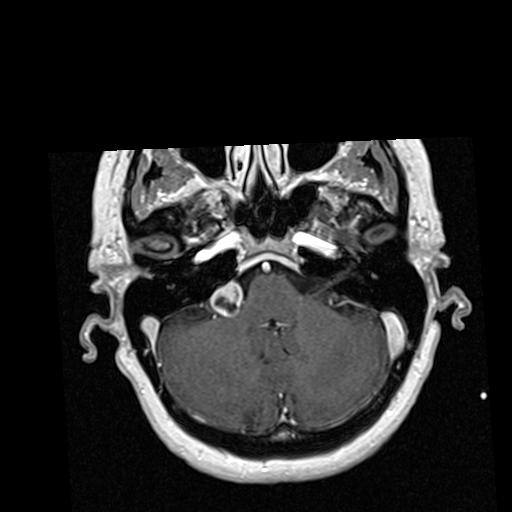
Axial MRI of the internal auditory canals at 1.5 T in a female patient, from routine clinical care. The patient's right is on the left of the image.
Contrast-enhanced T1-weighted, slice 35 of 120 (counted upward, 1.5 mm apart).
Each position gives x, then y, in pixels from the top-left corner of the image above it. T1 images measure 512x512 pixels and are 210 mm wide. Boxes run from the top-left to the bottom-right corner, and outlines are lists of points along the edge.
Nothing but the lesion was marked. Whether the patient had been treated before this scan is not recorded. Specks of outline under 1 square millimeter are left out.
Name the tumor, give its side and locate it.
There is a right-sided vestibular schwannoma, box (x1=209 y1=280 x2=244 y2=317). It measures 16 x 14 mm on this slice (longest diameter and the width at right angles to it). Much of its interior does not enhance and looks cystic.
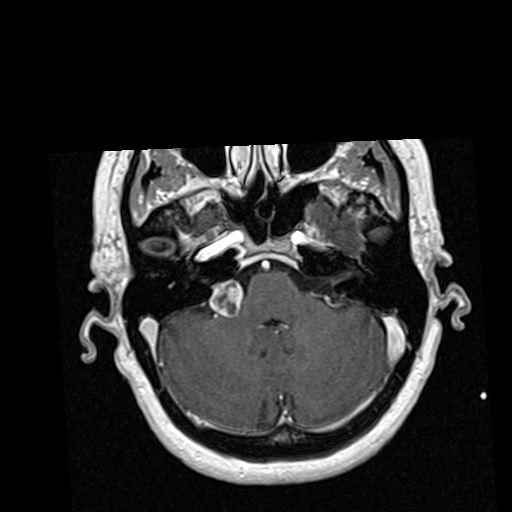
Slice 36 of 120.
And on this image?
The tumor on this image: box (x1=208 y1=280 x2=244 y2=319). It measures 18 x 16 mm on this slice (longest diameter and the width at right angles to it).
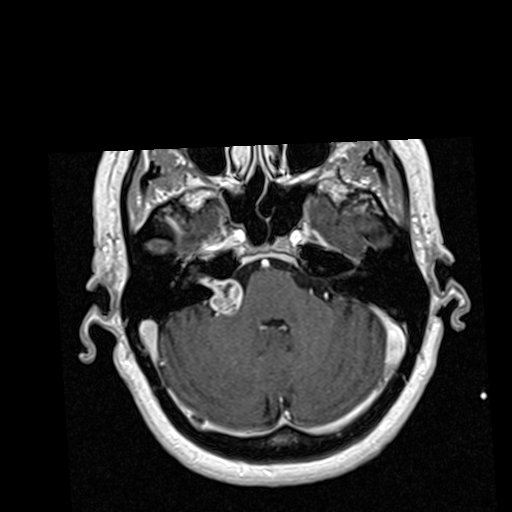
Slice 37 of 120.
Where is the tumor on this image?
The tumor on this image: box (x1=200 y1=276 x2=244 y2=318). It measures 21 x 15 mm on this slice (longest diameter and the width at right angles to it). It enhances unevenly, with darker areas inside.
These levels pass through the middle part of a right vestibular schwannoma that spans 18 mm from bottom to top.